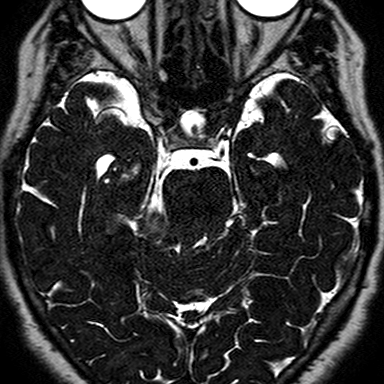
Routine MRI of the internal auditory meatuses and cerebellopontine angles, axial plane, 1.5 T, woman. The patient's left is on the viewer's right.
T2-weighted 3D DRIVE, slice 70 of 90 (counted upward, 0.6 mm apart).
Findings:
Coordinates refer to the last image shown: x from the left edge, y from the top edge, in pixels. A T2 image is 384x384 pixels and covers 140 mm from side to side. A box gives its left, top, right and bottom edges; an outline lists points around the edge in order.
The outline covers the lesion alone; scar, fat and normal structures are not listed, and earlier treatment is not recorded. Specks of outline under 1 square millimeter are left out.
On the patient's right side there is a vestibular schwannoma: box left=147, top=213, right=164, bottom=242. It measures 11 x 7.1 mm on this slice (longest diameter and the width at right angles to it). Its signal is lower than that of CSF on this sequence.
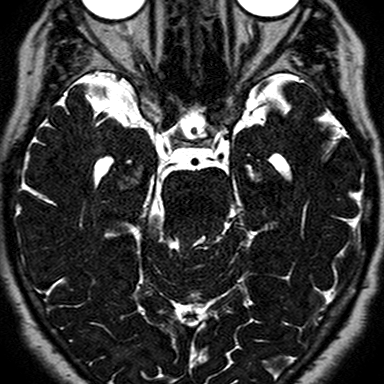
1.2 mm higher: slice 72/90.
Tumor: box left=150, top=214, right=162, bottom=240. It measures 9.8 x 4.7 mm on this slice (longest diameter and the width at right angles to it). Compared with the bright fluid it appears gray. This is the highest slice with a tumor outline.
Impression:
These levels pass through the upper part of the tumor, which is 32 mm tall in all.